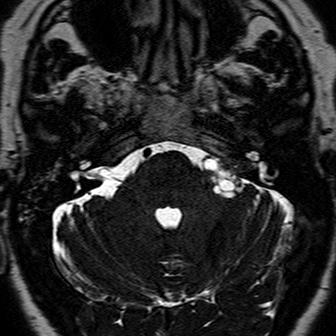
Axial 1.5 T MRI through the temporal bones and posterior fossa of a female patient; standard radiological display.
Slice 17 of 40, T2-weighted 3D DRIVE (0.7 mm spacing, numbered from below).
Findings:
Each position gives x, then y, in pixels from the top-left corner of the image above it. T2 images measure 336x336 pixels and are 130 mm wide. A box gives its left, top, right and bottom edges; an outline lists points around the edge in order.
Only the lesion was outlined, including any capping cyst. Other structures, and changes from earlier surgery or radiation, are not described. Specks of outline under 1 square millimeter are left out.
Vestibular schwannoma on the left, box {"x1": 203, "y1": 156, "x2": 251, "y2": 198}. It measures 20 x 19 mm on this slice (longest diameter and the width at right angles to it).
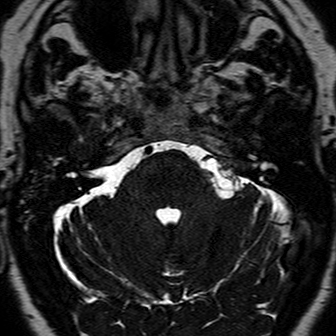
Slice 19 of 40, 1.4 mm higher.
Schwannoma, box {"x1": 200, "y1": 155, "x2": 250, "y2": 200}. It measures 20 x 19 mm on this slice (longest diameter and the width at right angles to it).
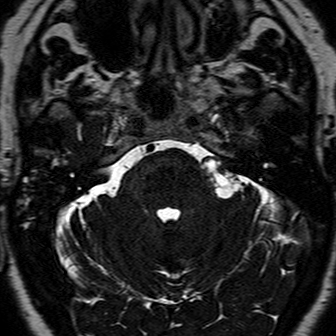
Slice 21 of 40, 1.4 mm higher.
Schwannoma, box {"x1": 200, "y1": 156, "x2": 243, "y2": 200}. It measures 20 x 13 mm on this slice (longest diameter and the width at right angles to it).
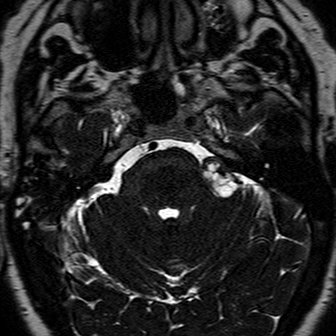
Slice 23 of 40, 1.4 mm higher.
Schwannoma, box {"x1": 201, "y1": 156, "x2": 241, "y2": 199}. It measures 18 x 12 mm on this slice (longest diameter and the width at right angles to it).
IMPRESSION:
These levels pass through the middle part of a left vestibular schwannoma that spans 20 mm from bottom to top.